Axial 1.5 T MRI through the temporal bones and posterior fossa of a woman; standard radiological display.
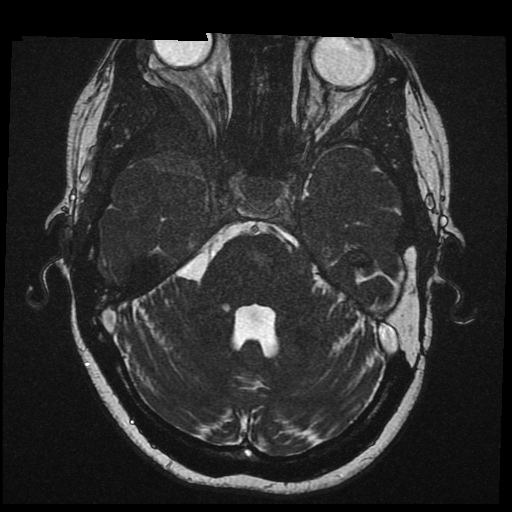
Heavily T2-weighted 3D FIESTA image, slice 48/64 from the bottom; slice spacing 0.5 mm.
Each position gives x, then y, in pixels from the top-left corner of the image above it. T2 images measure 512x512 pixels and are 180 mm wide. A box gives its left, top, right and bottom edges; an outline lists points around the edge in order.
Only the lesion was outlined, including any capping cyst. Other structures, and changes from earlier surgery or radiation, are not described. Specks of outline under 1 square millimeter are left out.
Left vestibular schwannoma (acoustic neuroma): outline (x=299, y=246), (x=298, y=250), (x=293, y=255), (x=291, y=255), (x=291, y=262), (x=294, y=273), (x=302, y=284), (x=313, y=282), (x=313, y=274), (x=311, y=270), (x=310, y=260), (x=303, y=246). Longest in-plane diameter 14 mm, perpendicular width 6.8 mm. It is darker than the cerebrospinal fluid.
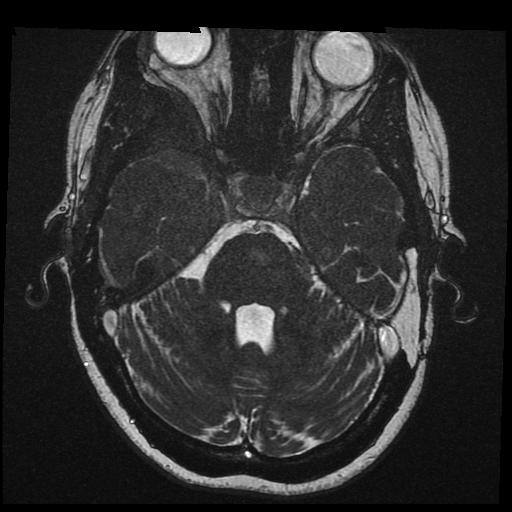
Slice 50 of 64.
Tumor: outline (x=299, y=249), (x=297, y=252), (x=292, y=253), (x=296, y=268), (x=308, y=282), (x=312, y=283), (x=309, y=261), (x=304, y=255), (x=303, y=250). Longest in-plane diameter 13 mm, perpendicular width 5.1 mm.
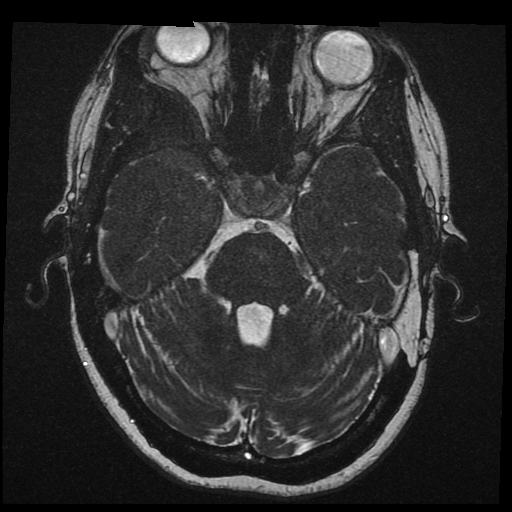
Slice 52 of 64.
Tumor: outline (x=297, y=252), (x=297, y=266), (x=300, y=270), (x=301, y=275), (x=307, y=275), (x=309, y=278), (x=311, y=278), (x=311, y=275), (x=309, y=274), (x=309, y=271), (x=311, y=270), (x=311, y=267), (x=308, y=265), (x=305, y=255), (x=303, y=253). Longest in-plane diameter 10 mm, perpendicular width 4.5 mm.
These levels pass through the upper part of a left vestibular schwannoma (acoustic neuroma) that spans 18 mm from bottom to top.